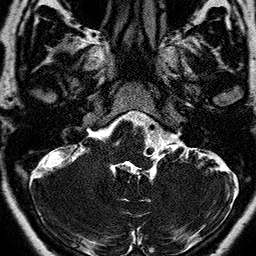
Axial 1.5 T MRI through the temporal bones and posterior fossa of a woman; standard radiological display.
T2-weighted 3D DRIVE, slice 6 of 40 (counted upward, 0.7 mm apart).
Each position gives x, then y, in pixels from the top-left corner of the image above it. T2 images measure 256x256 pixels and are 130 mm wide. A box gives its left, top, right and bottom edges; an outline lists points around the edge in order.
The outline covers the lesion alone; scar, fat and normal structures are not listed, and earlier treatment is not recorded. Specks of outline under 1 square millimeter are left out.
There is a left-sided acoustic neuroma (vestibular schwannoma), box {"left": 164, "top": 132, "right": 174, "bottom": 141}. Longest in-plane diameter 5.7 mm, perpendicular width 4.5 mm. This slice clips the lower edge of the tumor.
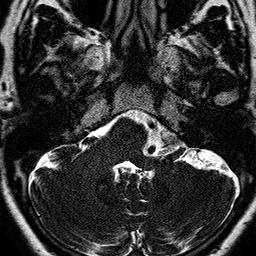
Slice 8 of 40, 1.4 mm higher.
The tumor on this image: outline [161,133], [162,142], [166,146], [177,144], [180,141], [179,137], [170,130], [164,129]. Longest in-plane diameter 10 mm, perpendicular width 8.2 mm. Its signal is lower than that of CSF on this sequence.
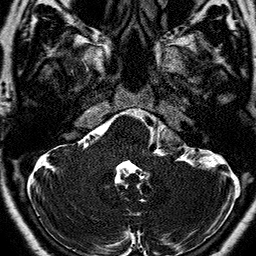
Slice 10 of 40, 1.4 mm higher.
The tumor on this image: outline [164,128], [161,132], [161,137], [160,137], [160,142], [161,142], [162,149], [165,152], [174,152], [177,149], [181,148], [184,145], [184,141], [182,140], [182,138], [179,135], [177,135], [173,130]. Longest in-plane diameter 13 mm, perpendicular width 11 mm. Its signal is lower than that of CSF on this sequence.
These levels pass through the lower part of the tumor, which is 21 mm tall in all.